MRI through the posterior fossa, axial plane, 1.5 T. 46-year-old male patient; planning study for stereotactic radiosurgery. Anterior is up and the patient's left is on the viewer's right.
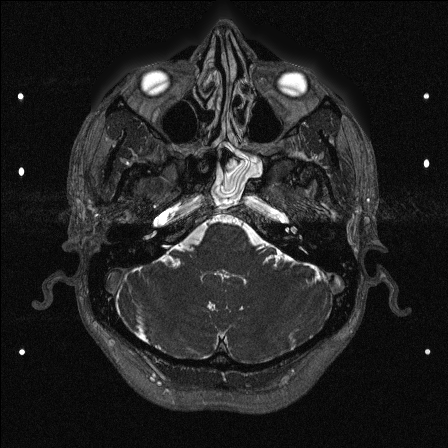
High-resolution T2-weighted (CISS), slice 11 of 80 (counted upward, 1 mm apart).
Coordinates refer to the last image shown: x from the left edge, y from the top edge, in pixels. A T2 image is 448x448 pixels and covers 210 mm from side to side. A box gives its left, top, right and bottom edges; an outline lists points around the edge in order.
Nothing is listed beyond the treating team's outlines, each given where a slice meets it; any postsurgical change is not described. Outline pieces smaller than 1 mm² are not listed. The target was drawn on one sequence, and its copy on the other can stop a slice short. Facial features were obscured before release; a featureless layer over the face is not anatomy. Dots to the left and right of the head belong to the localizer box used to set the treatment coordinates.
The right cochlea: box [148, 230, 157, 238].
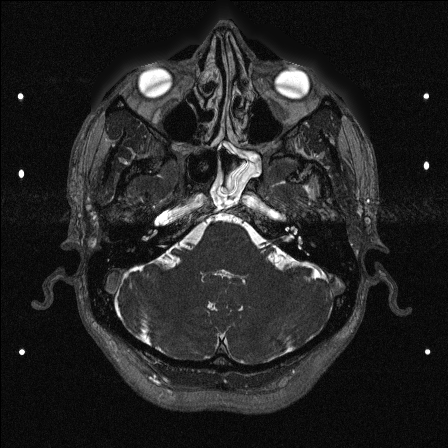
Slice 12 of 80, high-resolution T2-weighted (CISS).
There is a right-sided acoustic neuroma (vestibular schwannoma), box [159, 240, 163, 243]. On this slice it is 2 mm along its longest axis and 1.4 mm across.
The right cochlea: 2 parts, box [150, 230, 158, 238]; box [148, 230, 152, 233].
These levels pass through the lower part of a right acoustic neuroma (vestibular schwannoma) that spans 9 mm from bottom to top.
At its closest, the tumor reaches to within a millimeter of the cochlea.